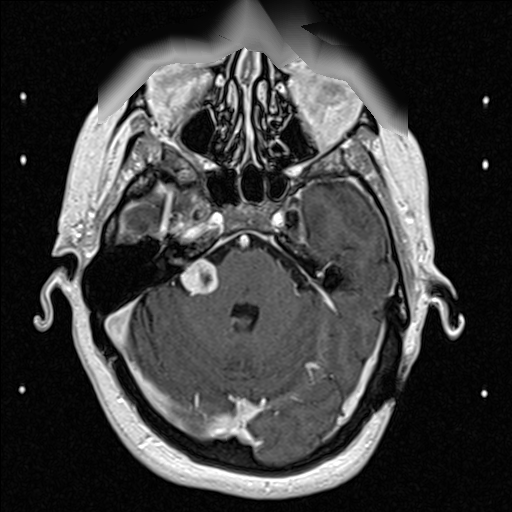
62-year-old female patient. Axial 1.5 T MRI through the skull base and posterior fossa, done to plan Gamma Knife treatment; right side of the patient on the left.
Contrast-enhanced T1-weighted image, slice 43/120 from the bottom; slice spacing 1.5 mm.
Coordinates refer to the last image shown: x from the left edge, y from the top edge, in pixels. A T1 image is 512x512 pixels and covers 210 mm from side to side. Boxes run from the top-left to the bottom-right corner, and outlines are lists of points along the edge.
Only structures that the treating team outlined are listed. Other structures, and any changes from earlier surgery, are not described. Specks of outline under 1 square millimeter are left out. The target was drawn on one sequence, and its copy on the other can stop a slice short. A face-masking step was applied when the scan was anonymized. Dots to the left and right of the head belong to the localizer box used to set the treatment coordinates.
There is a right-sided vestibular schwannoma (acoustic neuroma), outline [206, 294], [191, 292], [184, 287], [180, 277], [187, 267], [201, 258], [207, 260], [216, 268], [218, 280], [217, 289]. Longest in-plane diameter 16 mm, perpendicular width 15 mm. It enhances unevenly, with darker areas inside.
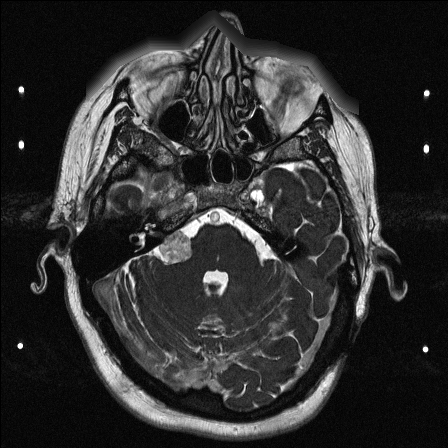
CISS image at about the same level (slice 31 of 80).
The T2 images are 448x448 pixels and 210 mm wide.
Tumor: outline [191, 242], [192, 255], [189, 259], [182, 263], [168, 261], [164, 258], [160, 251], [159, 245], [165, 239], [178, 231], [188, 237]. Longest in-plane diameter 16 mm, perpendicular width 15 mm. It is darker than the cerebrospinal fluid.
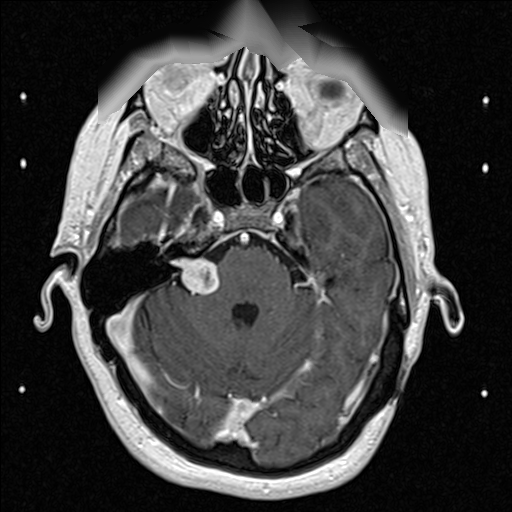
Slice 44 of 120, contrast-enhanced T1-weighted.
Tumor: outline [219, 287], [214, 292], [206, 295], [191, 291], [182, 281], [182, 268], [171, 264], [170, 261], [182, 258], [191, 260], [202, 258], [214, 263], [217, 267], [220, 281]. Longest in-plane diameter 22 mm, perpendicular width 14 mm. It is bright after contrast.
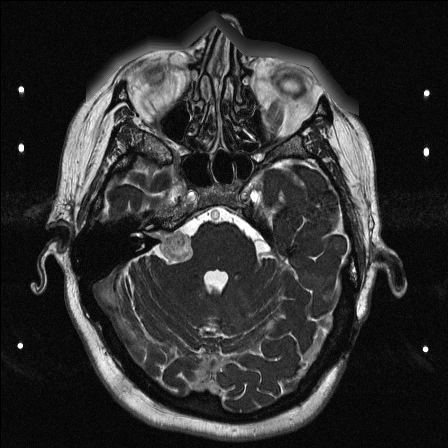
CISS image at about the same level (slice 32 of 80).
Tumor: outline [193, 256], [189, 260], [181, 263], [168, 260], [161, 251], [161, 240], [153, 236], [152, 233], [162, 231], [170, 233], [179, 231], [189, 236], [191, 239], [193, 251]. Longest in-plane diameter 22 mm, perpendicular width 14 mm. Compared with the bright fluid it appears gray.
Right vestibular schwannoma (acoustic neuroma), 22 x 14 mm at its widest on T1, 22 mm craniocaudally; volume 2.6 cm³.